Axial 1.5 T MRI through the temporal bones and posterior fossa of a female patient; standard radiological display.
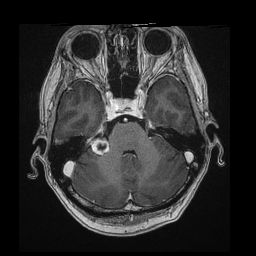
Contrast-enhanced T1-weighted image, slice 36/116 from the bottom; slice spacing 1.5 mm.
FINDINGS:
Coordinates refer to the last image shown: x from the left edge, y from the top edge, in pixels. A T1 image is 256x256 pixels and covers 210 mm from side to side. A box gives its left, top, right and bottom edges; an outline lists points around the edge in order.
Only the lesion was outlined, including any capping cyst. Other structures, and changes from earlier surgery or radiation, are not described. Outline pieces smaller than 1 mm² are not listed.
Right vestibular schwannoma: box [91, 138, 110, 156]. Longest in-plane diameter 16 mm, perpendicular width 15 mm. Enhancement is heterogeneous, with some poorly enhancing parts.
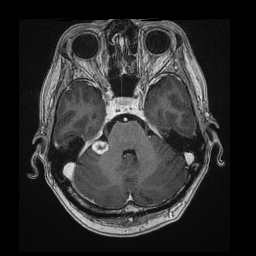
1.5 mm higher: slice 37/116.
Tumor: box [92, 140, 109, 155]. Longest in-plane diameter 14 mm, perpendicular width 12 mm. It enhances unevenly, with darker areas inside.
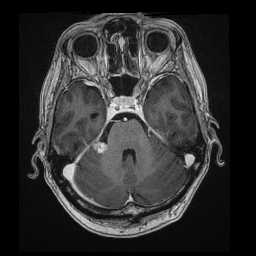
1.5 mm higher: slice 38/116.
Tumor: box [93, 142, 108, 154]. Longest in-plane diameter 13 mm, perpendicular width 9.6 mm. The lesion enhances.
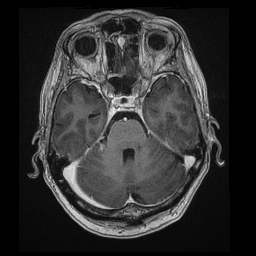
1.5 mm higher: slice 39/116.
Tumor: box [100, 144, 104, 151]. Longest in-plane diameter 6.1 mm, perpendicular width 4.5 mm. This is the highest slice with a tumor outline.
Impression:
These levels pass through the upper part of a right vestibular schwannoma that spans 18 mm from bottom to top.